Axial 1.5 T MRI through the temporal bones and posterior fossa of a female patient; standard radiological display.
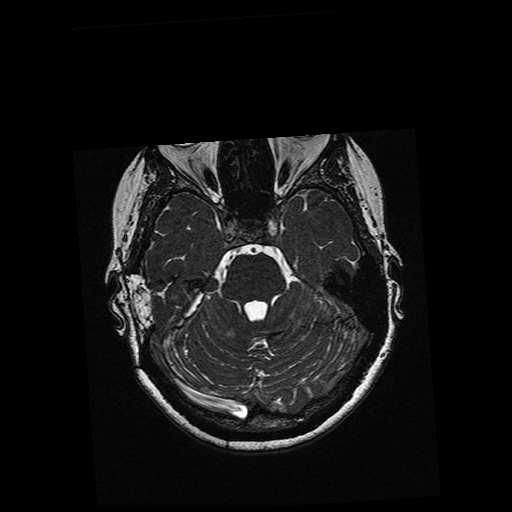
Heavily T2-weighted 3D FIESTA, slice 96 of 164 (counted upward, 0.4 mm apart).
FINDINGS:
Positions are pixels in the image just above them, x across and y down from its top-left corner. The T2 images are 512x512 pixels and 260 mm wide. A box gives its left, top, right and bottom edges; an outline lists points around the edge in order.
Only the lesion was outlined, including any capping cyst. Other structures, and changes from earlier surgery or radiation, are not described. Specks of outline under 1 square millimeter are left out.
Right vestibular schwannoma: outline (209 278), (209 282), (206 285), (206 290), (207 290), (207 292), (214 292), (216 289), (218 289), (217 280), (215 278). It measures 8.1 x 6.6 mm on this slice (longest diameter and the width at right angles to it). Compared with the bright fluid it appears gray.
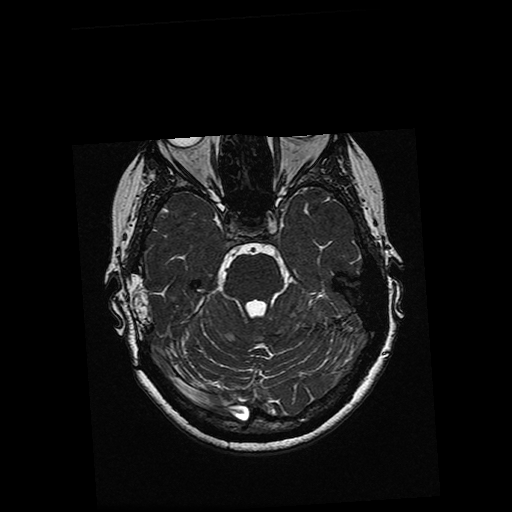
Slice 99 of 164, 1.2 mm higher.
Tumor: box {"x1": 208, "y1": 277, "x2": 217, "y2": 290}. It measures 7.9 x 4 mm on this slice (longest diameter and the width at right angles to it). This is the highest slice with a tumor outline.
IMPRESSION:
These levels pass through the upper part of a right vestibular schwannoma that spans 15 mm from bottom to top.